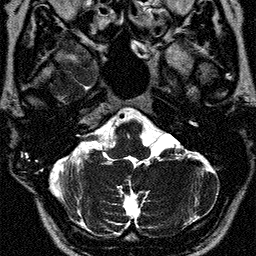
Routine MRI of the internal auditory meatuses and cerebellopontine angles, axial plane, 1 T, woman. The patient's left is on the viewer's right.
Slice 8 of 36, thin-slice T2-weighted (0.7 mm spacing, numbered from below).
FINDINGS:
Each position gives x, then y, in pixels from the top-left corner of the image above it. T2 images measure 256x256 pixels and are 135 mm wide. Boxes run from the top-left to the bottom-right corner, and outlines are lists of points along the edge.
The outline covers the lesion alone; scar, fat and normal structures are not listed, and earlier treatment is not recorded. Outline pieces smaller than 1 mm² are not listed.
Right acoustic neuroma (vestibular schwannoma): box (x1=84 y1=135 x2=97 y2=140). On this slice it is 7.1 mm along its longest axis and 3.4 mm across.
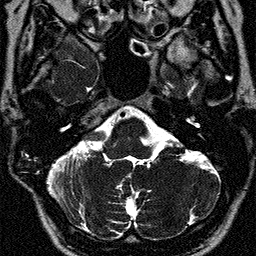
Slice 10 of 36, 1.4 mm higher.
Tumor: outline (106,134), (104,131), (99,130), (99,131), (97,131), (97,133), (87,132), (87,133), (85,133), (85,135), (82,136), (82,138), (85,140), (90,140), (92,142), (97,142), (97,141), (103,140), (105,138). On this slice it is 13 mm along its longest axis and 6 mm across. Its signal is lower than that of CSF on this sequence.
Summary:
These levels pass through the lower part of a right acoustic neuroma (vestibular schwannoma) that spans 15 mm from bottom to top.